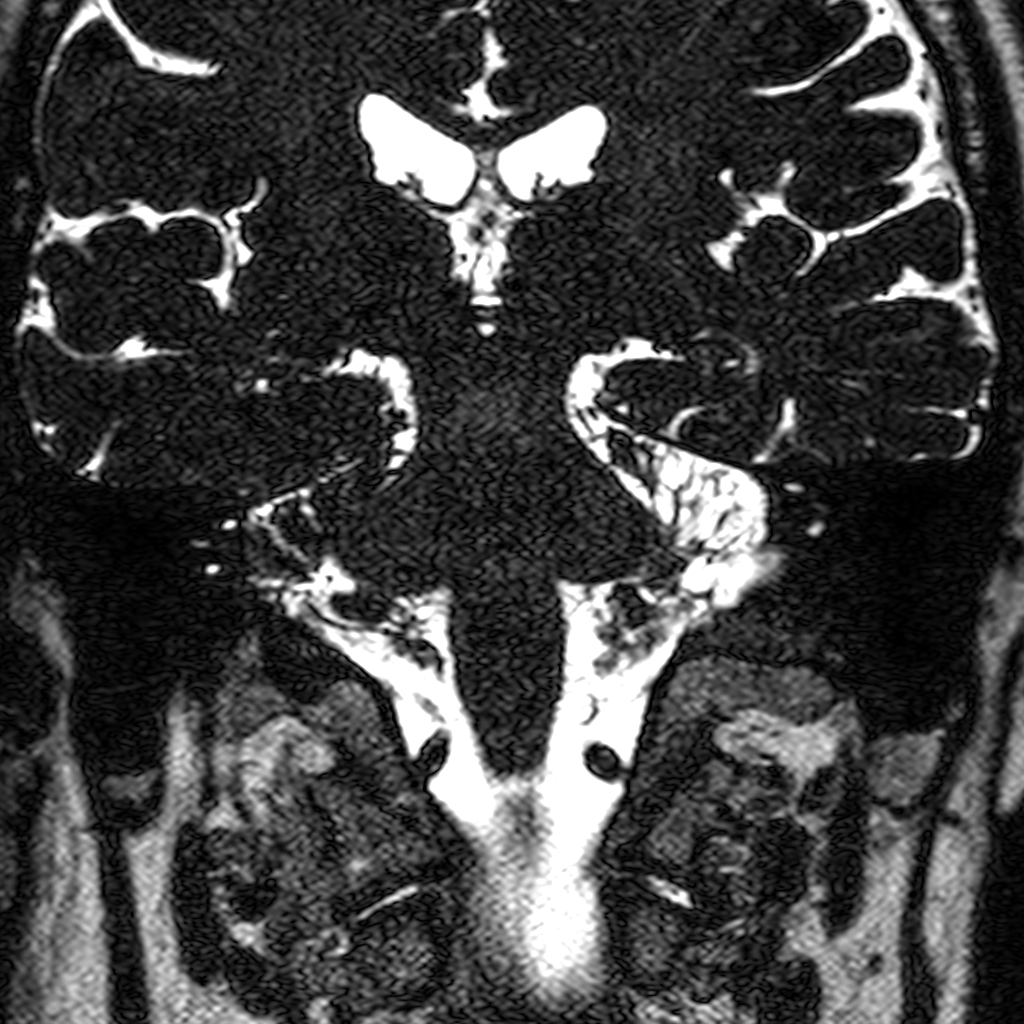
Routine clinical MRI of the inner ear region (coronal, 1.5 T), male patient; right side of the patient on the left.
T2-weighted 3D DRIVE, slice 48 of 70 (counted from the front, 0.6 mm apart).
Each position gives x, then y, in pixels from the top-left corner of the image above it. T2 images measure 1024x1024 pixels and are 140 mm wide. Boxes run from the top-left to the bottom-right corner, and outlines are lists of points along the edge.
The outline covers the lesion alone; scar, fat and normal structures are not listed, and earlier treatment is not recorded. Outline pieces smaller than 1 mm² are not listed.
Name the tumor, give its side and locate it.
Left vestibular schwannoma: outline (649, 524), (655, 543), (643, 549), (643, 556), (635, 561), (633, 581), (621, 588), (638, 588), (652, 595), (682, 596), (684, 574), (697, 558), (712, 553), (713, 549), (701, 544), (677, 543), (678, 530), (672, 524). Longest in-plane diameter 14 mm, perpendicular width 11 mm.
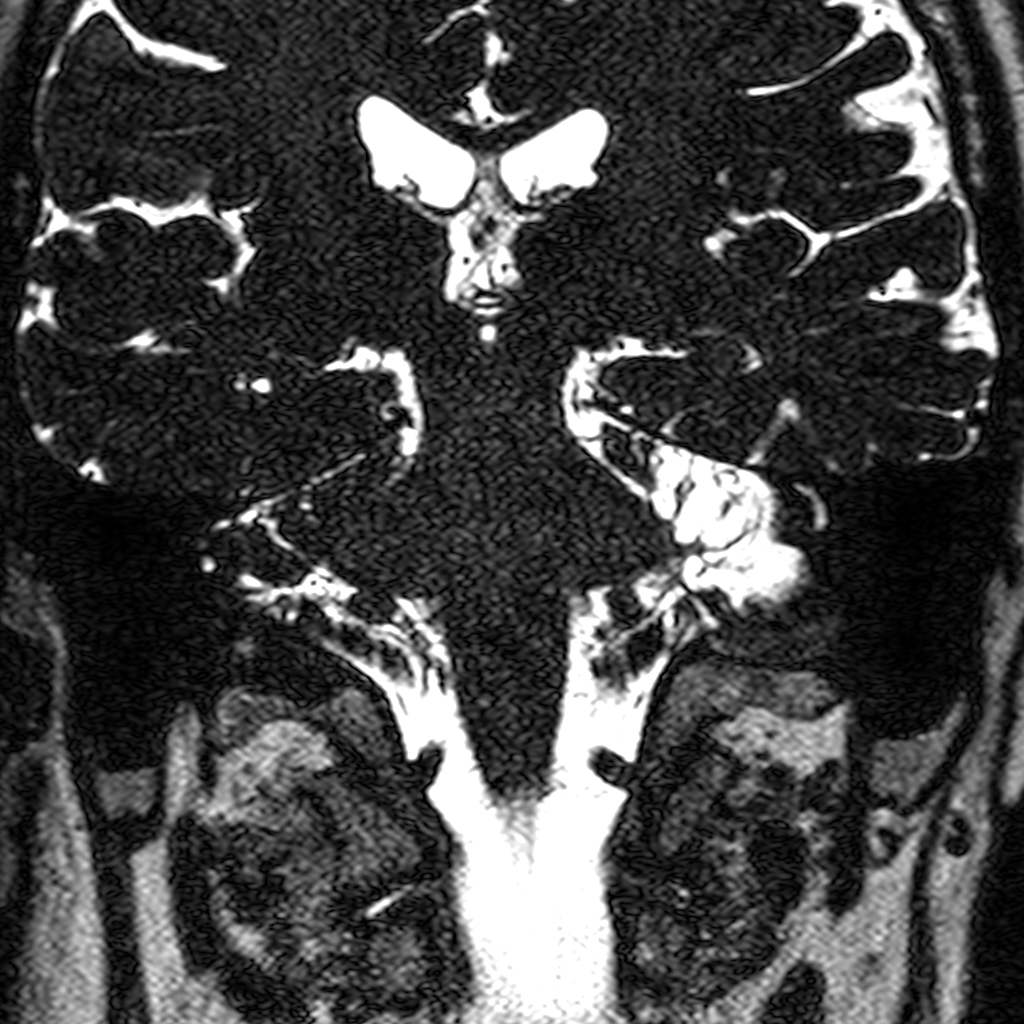
Slice 50 of 70, 1.2 mm further back.
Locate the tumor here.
The tumor on this image: box [644, 524, 708, 592]. Longest in-plane diameter 10 mm, perpendicular width 8.8 mm.
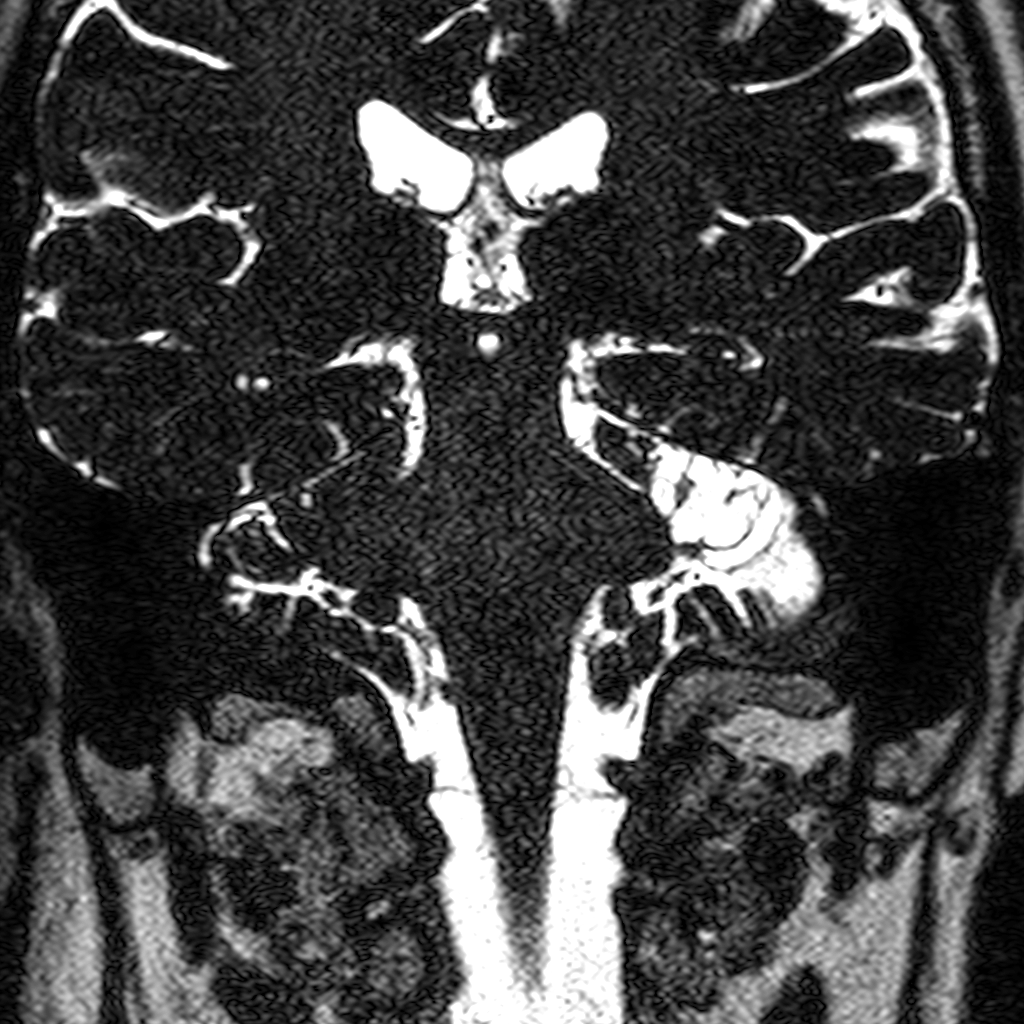
Slice 52 of 70, 1.2 mm further back.
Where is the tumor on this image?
The tumor on this image: 2 parts, box [659, 546, 709, 562]; box [665, 574, 679, 585].
These levels pass through the middle part of a left vestibular schwannoma that spans 20 mm from front to back.